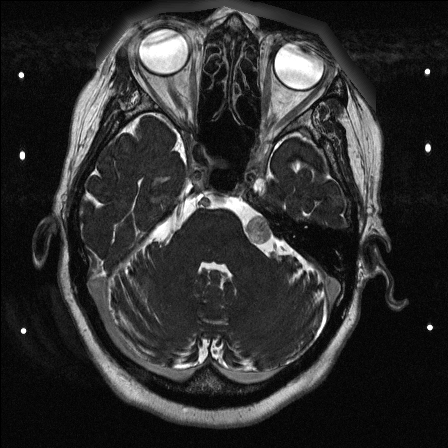
MRI through the posterior fossa, axial plane, 1.5 T. 73-year-old female patient; planning study for stereotactic radiosurgery. Anterior is up and the patient's left is on the viewer's right.
CISS image, slice 31/80 from the bottom; slice spacing 1.5 mm.
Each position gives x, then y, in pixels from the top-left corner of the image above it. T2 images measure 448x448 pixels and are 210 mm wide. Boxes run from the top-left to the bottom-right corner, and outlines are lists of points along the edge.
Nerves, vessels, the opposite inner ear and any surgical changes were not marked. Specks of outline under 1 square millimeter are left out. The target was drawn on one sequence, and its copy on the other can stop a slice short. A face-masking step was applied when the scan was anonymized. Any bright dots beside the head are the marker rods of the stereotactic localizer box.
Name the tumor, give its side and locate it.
Vestibular schwannoma on the left, outline (270 239), (262 245), (254 245), (249 241), (246 231), (246 226), (250 220), (257 216), (265 217), (268 222), (272 230), (272 235). It measures 14 x 13 mm on this slice (longest diameter and the width at right angles to it). Its signal is lower than that of CSF on this sequence.
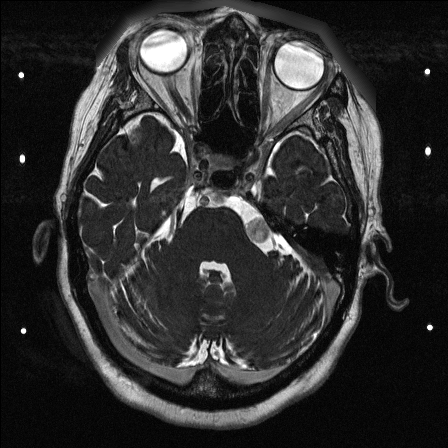
Next slice up, CISS (32 of 80).
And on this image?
Schwannoma, outline (267 240), (261 244), (253 243), (249 240), (247 231), (248 225), (251 221), (257 218), (264 218), (269 227), (270 230), (269 235). It measures 13 x 11 mm on this slice (longest diameter and the width at right angles to it).
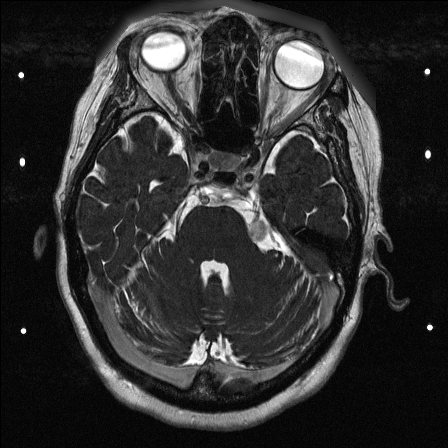
Next slice up, CISS (33 of 80).
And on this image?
Schwannoma, outline (262 241), (259 242), (253 241), (249 238), (247 233), (250 225), (253 221), (257 220), (262 220), (266 226), (267 235). It measures 11 x 9.2 mm on this slice (longest diameter and the width at right angles to it). Its signal is lower than that of CSF on this sequence.
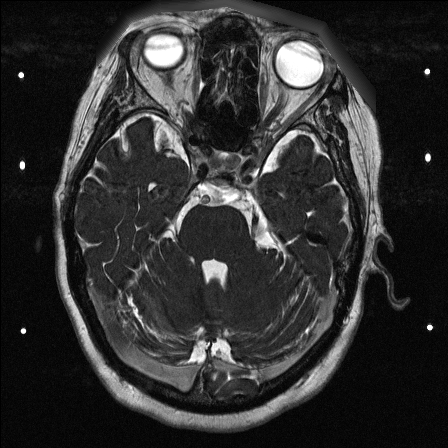
Next slice up, CISS (34 of 80).
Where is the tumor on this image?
Schwannoma, outline (259 223), (261 225), (262 229), (263 229), (262 235), (259 238), (253 238), (250 234), (251 226), (256 223). It measures 7.5 x 6.3 mm on this slice (longest diameter and the width at right angles to it). Its signal is lower than that of CSF on this sequence.
These levels pass through the upper part of a left vestibular schwannoma that spans 14 mm from bottom to top.